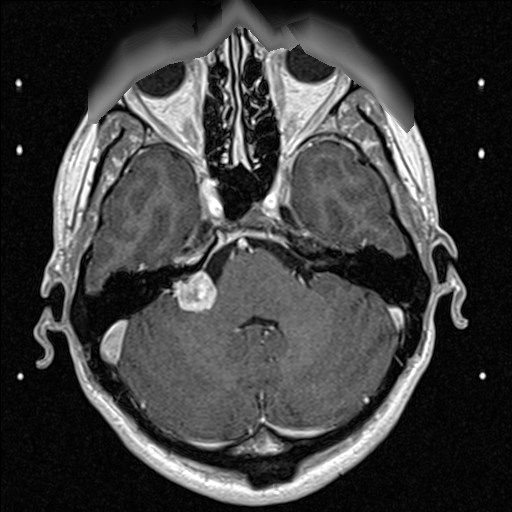
55-year-old male patient. Axial 1.5 T MRI through the skull base and posterior fossa, done to plan Gamma Knife treatment; right side of the patient on the left.
T1-weighted with contrast, slice 46 of 120 (counted upward, 1.5 mm apart).
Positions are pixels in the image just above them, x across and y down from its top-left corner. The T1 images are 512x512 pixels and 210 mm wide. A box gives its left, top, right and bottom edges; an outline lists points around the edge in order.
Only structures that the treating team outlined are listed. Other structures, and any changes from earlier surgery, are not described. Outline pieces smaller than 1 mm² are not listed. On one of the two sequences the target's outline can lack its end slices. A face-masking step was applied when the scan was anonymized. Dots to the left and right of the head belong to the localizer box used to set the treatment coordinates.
On the patient's right side there is a vestibular schwannoma: box {"left": 174, "top": 271, "right": 217, "bottom": 312}. On this slice it is 18 mm along its longest axis and 18 mm across. The lesion enhances.
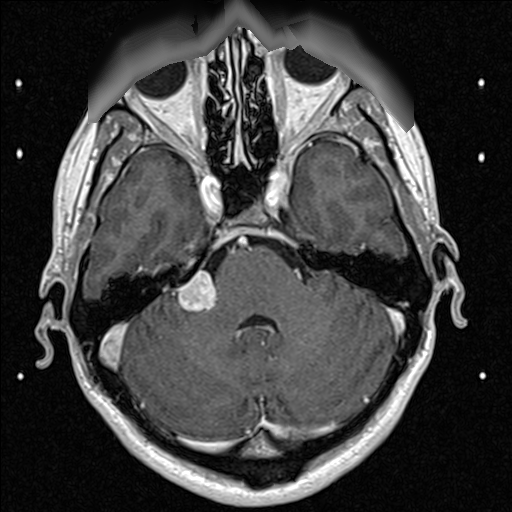
Slice 47 of 120, T1-weighted with contrast.
Schwannoma, box {"left": 177, "top": 270, "right": 217, "bottom": 311}. On this slice it is 18 mm along its longest axis and 17 mm across. The lesion enhances fairly homogeneously.
These levels pass through the middle part of the tumor, which is 16 mm tall in all.